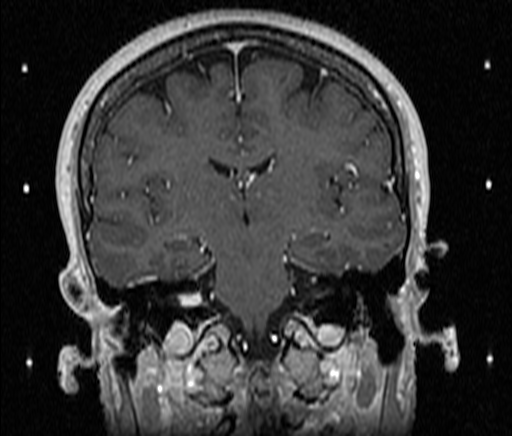
58-year-old woman. Coronal views rebuilt from the axial 3D planning MRI (1.5 T), patient's right on the left.
Coronal view, contrast-enhanced T1-weighted 3D gradient-echo.
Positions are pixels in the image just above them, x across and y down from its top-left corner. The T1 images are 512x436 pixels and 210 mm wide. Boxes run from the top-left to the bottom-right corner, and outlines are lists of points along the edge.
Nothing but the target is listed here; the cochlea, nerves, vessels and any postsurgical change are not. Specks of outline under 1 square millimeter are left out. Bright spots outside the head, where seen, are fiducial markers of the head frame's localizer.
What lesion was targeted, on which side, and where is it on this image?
There is a right-sided vestibular schwannoma, box x1=179, y1=291, x2=202, y2=306. It measures 9.4 mm from side to side and 6.2 mm from top to bottom in this plane. The lesion enhances.
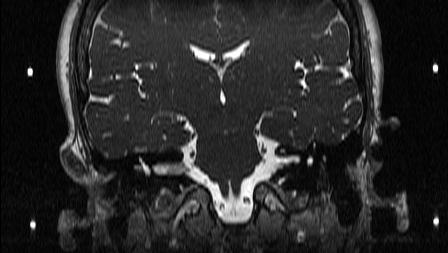
The same plane, thin-slice T2-weighted CISS.
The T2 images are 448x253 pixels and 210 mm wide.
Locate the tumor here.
Schwannoma, box x1=164, y1=162, x2=184, y2=174. It measures 9.4 mm from side to side and 5.6 mm from top to bottom in this plane. Its signal is lower than that of CSF on this sequence.
From the outlines on all axial T1 slices, the tumor spans 10 mm from side to side, 8.5 mm from front to back and 7.5 mm from bottom to top; its volume is 0.24 cm³.